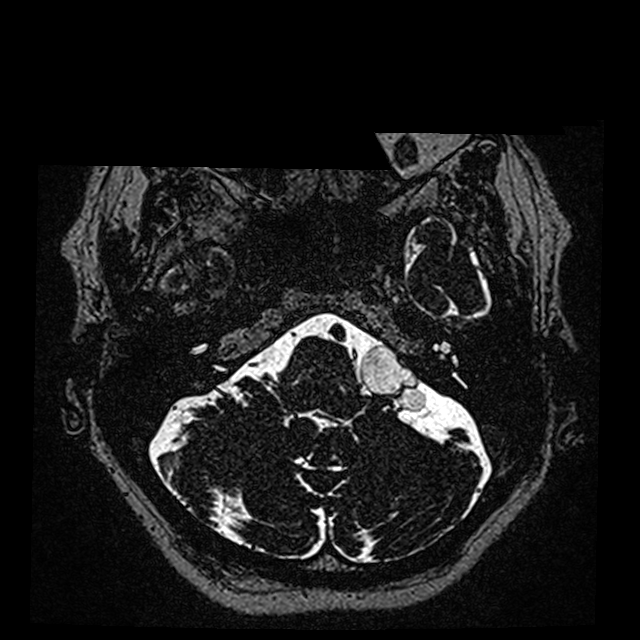
Routine MRI of the internal auditory meatuses and cerebellopontine angles, axial plane, 1.5 T, man. The patient's left is on the viewer's right. The plane is angled, so extents across slices are measured along the stack.
Slice 32 of 72, T2-weighted 3D SPACE (0.6 mm spacing, numbered from below).
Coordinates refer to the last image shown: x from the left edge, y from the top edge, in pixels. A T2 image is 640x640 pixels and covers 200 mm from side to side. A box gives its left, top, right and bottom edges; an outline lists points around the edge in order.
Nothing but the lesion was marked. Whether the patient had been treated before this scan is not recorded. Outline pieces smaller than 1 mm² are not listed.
Vestibular schwannoma on the left, box left=361, top=344, right=426, bottom=411. Longest in-plane diameter 25 mm, perpendicular width 15 mm.
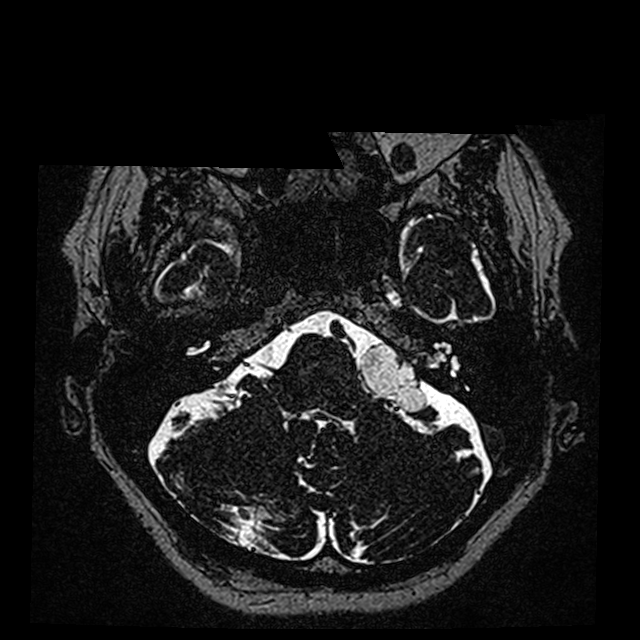
Slice 34 of 72.
Tumor: box left=359, top=342, right=426, bottom=412. Longest in-plane diameter 25 mm, perpendicular width 21 mm.
These levels pass through the middle part of the tumor, which is 20 mm tall in all.